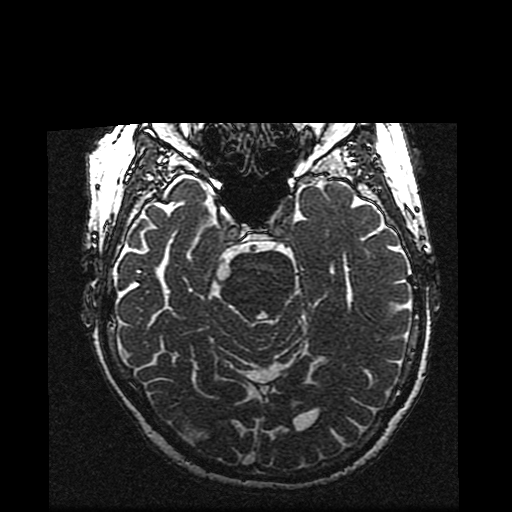
Axial 1.5 T MRI through the temporal bones and posterior fossa of a female patient; standard radiological display. The slices are somewhat oblique; heights and depths follow the stack.
FIESTA, slice 96 of 116 (counted upward, 0.4 mm apart).
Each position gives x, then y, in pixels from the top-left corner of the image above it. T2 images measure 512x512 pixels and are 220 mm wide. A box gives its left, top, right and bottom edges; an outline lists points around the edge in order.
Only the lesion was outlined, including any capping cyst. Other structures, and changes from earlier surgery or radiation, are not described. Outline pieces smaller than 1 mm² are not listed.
On the patient's right side there is a vestibular schwannoma: outline (x=226, y=262), (x=221, y=262), (x=218, y=265), (x=218, y=267), (x=216, y=268), (x=215, y=276), (x=218, y=278), (x=218, y=280), (x=220, y=282), (x=225, y=281), (x=229, y=277), (x=229, y=275), (x=232, y=273), (x=232, y=271), (x=230, y=270), (x=230, y=266). On this slice it is 8.9 mm along its longest axis and 7.1 mm across.
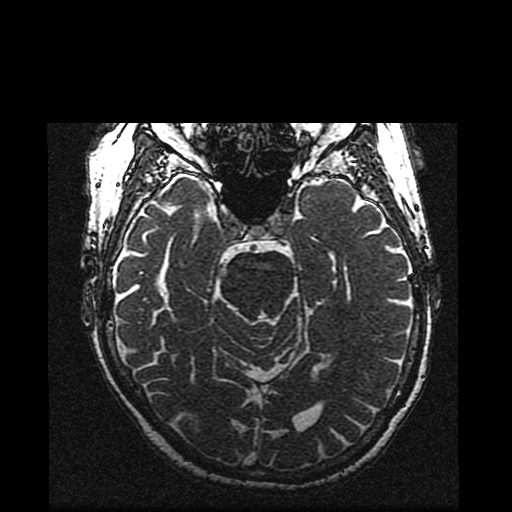
Slice 99 of 116, 1.2 mm higher.
The tumor on this image: box x1=217, y1=264, x2=227, y2=278. On this slice it is 6.1 mm along its longest axis and 4.7 mm across.
These levels pass through the upper part of a right vestibular schwannoma that spans 22 mm from bottom to top.